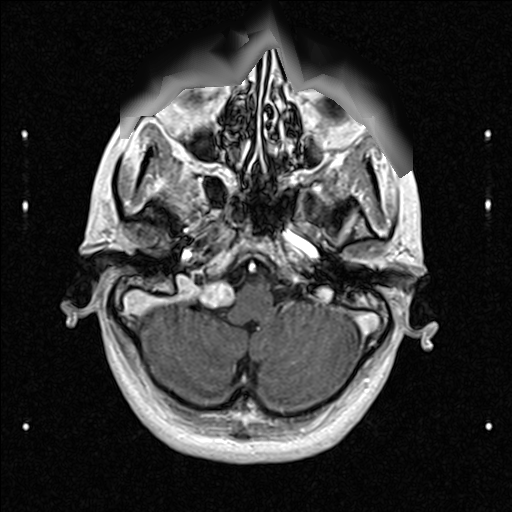
Axial MRI of the head at 1.5 T in a 48-year-old woman, acquired for Gamma Knife radiosurgery planning. The patient's right is on the left of the image.
Post-gadolinium T1-weighted, slice 32 of 120 (counted upward, 1.5 mm apart).
FINDINGS:
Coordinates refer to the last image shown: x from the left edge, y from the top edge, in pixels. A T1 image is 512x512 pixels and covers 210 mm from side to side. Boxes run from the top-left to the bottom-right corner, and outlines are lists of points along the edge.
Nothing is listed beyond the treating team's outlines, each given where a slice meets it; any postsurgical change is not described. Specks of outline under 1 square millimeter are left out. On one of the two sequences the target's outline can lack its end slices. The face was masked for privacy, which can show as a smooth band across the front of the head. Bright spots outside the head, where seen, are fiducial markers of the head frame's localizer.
Acoustic neuroma (vestibular schwannoma) on the right, outline (199, 297), (202, 288), (206, 284), (217, 281), (228, 283), (233, 289), (235, 296), (234, 299), (230, 305), (215, 308), (203, 304), (199, 300). Longest in-plane diameter 15 mm, perpendicular width 11 mm. It enhances strongly and fairly evenly.
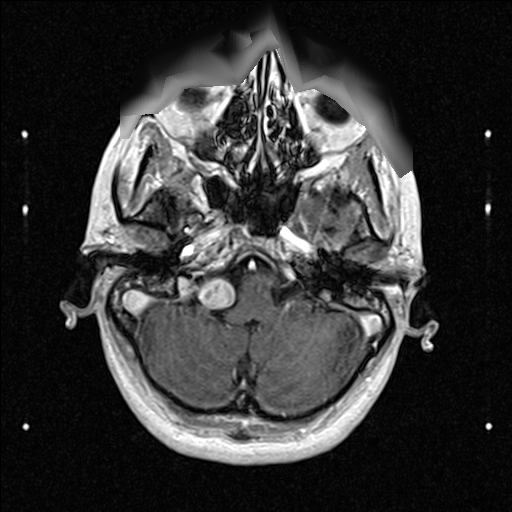
Next slice up, post-gadolinium T1-weighted (33 of 120).
Schwannoma, outline (198, 294), (206, 282), (214, 278), (223, 279), (229, 282), (234, 289), (235, 293), (233, 303), (229, 307), (221, 309), (207, 308), (198, 297). Longest in-plane diameter 16 mm, perpendicular width 13 mm.
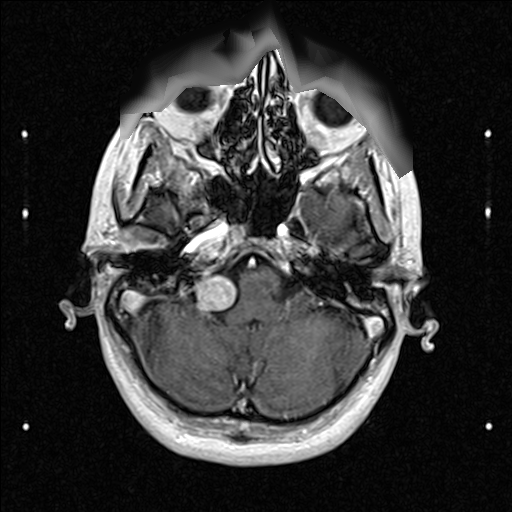
Next slice up, post-gadolinium T1-weighted (34 of 120).
Schwannoma, outline (197, 285), (213, 276), (224, 277), (231, 281), (236, 289), (234, 301), (231, 306), (224, 310), (208, 312), (200, 310), (197, 304), (196, 290). Longest in-plane diameter 18 mm, perpendicular width 15 mm.
Impression:
These levels pass through the lower part of the tumor, which is 32 mm tall in all.